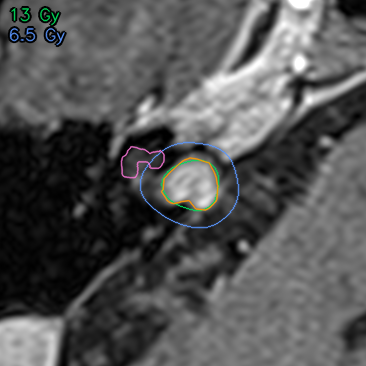
Close-up axial MR images (50 mm field) with the lines of a single-session Gamma Knife plan; 58-year-old male patient, patient's left on the viewer's right.
Lower level, T1-weighted with contrast.
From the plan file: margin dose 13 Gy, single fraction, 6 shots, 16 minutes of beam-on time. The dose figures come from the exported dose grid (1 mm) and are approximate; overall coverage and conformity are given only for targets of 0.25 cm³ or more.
A right vestibular schwannoma is outlined in orange. The prescription dose of 13 Gy is drawn in green and the 6.5 Gy isodose in blue. The pink line outlines the right cochlea. On this slice about 97% of the target is inside the prescription isodose. Part of the cochlea is inside the 6.5 Gy line here.
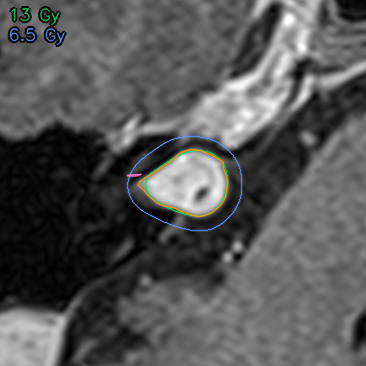
T1-weighted with contrast, largest cross-section of the target.
On this slice about 97% of the target is inside the prescription isodose.
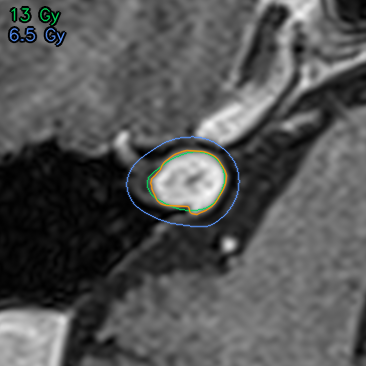
Upper level, T1-weighted with contrast.
On this slice about 95% of the target is inside the prescription isodose.
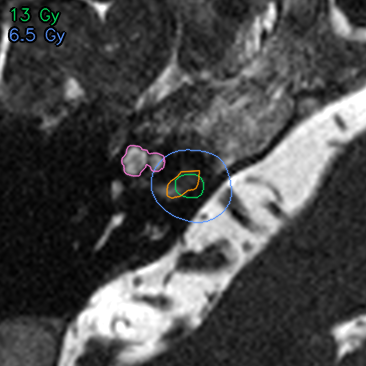
CISS, level of the cochlea.
Part of the cochlea is inside the 6.5 Gy line here.
The target volume is 0.38 cm³ and the prescription isodose volume is 0.39 cm³. Coverage is about 94% and selectivity about 0.93, for a Paddick conformity index of about 0.87. The gradient index is about 2.9. The maximum dose is about 25 Gy, so the prescription falls on the 53% isodose.
Over all its slices, the cochlea receives a mean dose of about 5.2 Gy and a maximum of about 11.3 Gy.